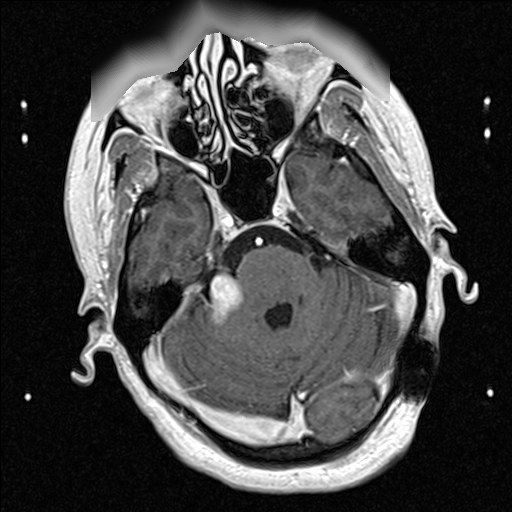
66-year-old woman. Axial 1.5 T MRI through the skull base and posterior fossa, done to plan Gamma Knife treatment; right side of the patient on the left.
T1-weighted with contrast, slice 36 of 120 (counted upward, 1.5 mm apart).
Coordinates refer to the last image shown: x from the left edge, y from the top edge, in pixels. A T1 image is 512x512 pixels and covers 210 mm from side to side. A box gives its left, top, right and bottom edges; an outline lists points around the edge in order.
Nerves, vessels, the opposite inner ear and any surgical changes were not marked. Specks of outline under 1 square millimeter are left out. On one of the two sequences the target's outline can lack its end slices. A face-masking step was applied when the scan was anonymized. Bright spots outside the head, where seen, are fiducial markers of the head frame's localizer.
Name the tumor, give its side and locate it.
Vestibular schwannoma (acoustic neuroma) on the right, outline [226, 273], [238, 284], [241, 291], [242, 302], [240, 308], [230, 313], [221, 326], [214, 324], [212, 318], [213, 310], [210, 293], [211, 284], [215, 276]. On this slice it is 22 mm along its longest axis and 13 mm across. It enhances and is brighter than brain.
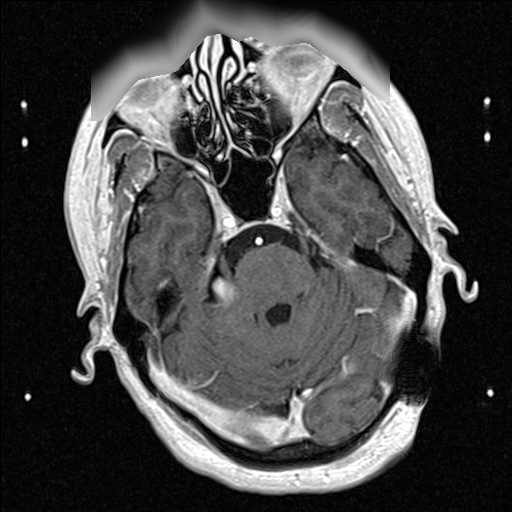
Slice 37 of 120, T1-weighted with contrast.
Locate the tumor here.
Schwannoma, outline [234, 288], [232, 297], [227, 300], [220, 298], [213, 288], [213, 284], [218, 278], [232, 283]. On this slice it is 9.7 mm along its longest axis and 8.1 mm across. This is the highest slice with a tumor outline.
These levels pass through the upper part of the tumor, which is 21 mm tall in all.